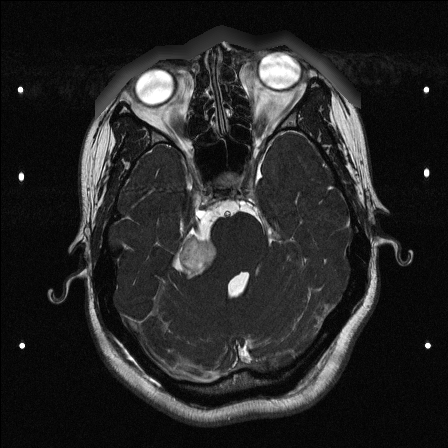
Stereotactic planning MRI (1.5 T), axial, 34-year-old female patient. Standard radiological display.
Thin-slice T2-weighted CISS, slice 30 of 80 (counted upward, 1.5 mm apart).
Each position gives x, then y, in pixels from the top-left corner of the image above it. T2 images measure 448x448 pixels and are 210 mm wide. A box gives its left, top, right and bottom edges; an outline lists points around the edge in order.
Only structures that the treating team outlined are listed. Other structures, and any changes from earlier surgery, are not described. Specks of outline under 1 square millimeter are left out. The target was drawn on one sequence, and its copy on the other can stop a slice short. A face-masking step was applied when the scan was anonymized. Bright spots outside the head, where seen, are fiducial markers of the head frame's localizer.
On the patient's right side there is a vestibular schwannoma (acoustic neuroma): outline (196 275), (187 275), (185 272), (180 258), (183 244), (192 236), (201 243), (205 241), (210 243), (216 250), (213 261), (207 269). It measures 19 x 16 mm on this slice (longest diameter and the width at right angles to it). It is darker than the cerebrospinal fluid.
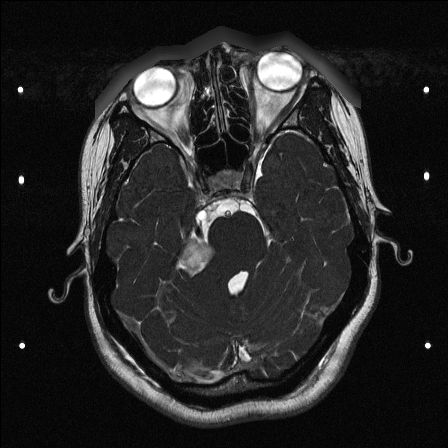
Thin-slice T2-weighted CISS, one slice higher (31/80).
Schwannoma, outline (215 251), (208 264), (199 270), (198 273), (196 274), (190 273), (183 265), (181 261), (181 255), (185 244), (192 240), (196 241), (201 245), (208 245). It measures 16 x 16 mm on this slice (longest diameter and the width at right angles to it). It is darker than the cerebrospinal fluid.
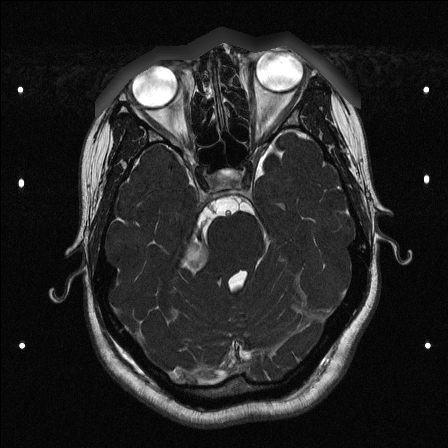
Thin-slice T2-weighted CISS, one slice higher (32/80).
Schwannoma, outline (193 270), (200 268), (206 260), (208 254), (205 249), (202 248), (196 243), (191 244), (187 248), (184 255), (185 262), (190 269). It measures 13 x 12 mm on this slice (longest diameter and the width at right angles to it).
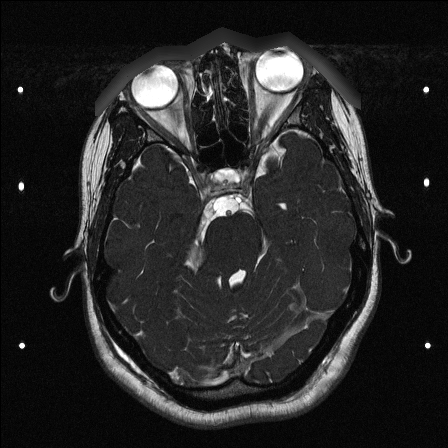
Thin-slice T2-weighted CISS, one slice higher (33/80).
Schwannoma, outline (199 248), (201 254), (201 260), (198 263), (190 262), (189 259), (191 251), (195 247). It measures 8 x 6.2 mm on this slice (longest diameter and the width at right angles to it).
These levels pass through the upper part of the tumor, which is 28 mm tall in all.